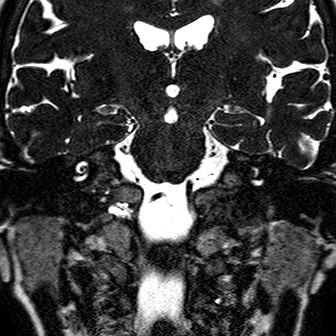
Coronal 1.5 T MRI through the temporal bones and posterior fossa of a woman; standard radiological display.
High-resolution T2-weighted (DRIVE), slice 17 of 40 (counted from the front, 0.7 mm apart).
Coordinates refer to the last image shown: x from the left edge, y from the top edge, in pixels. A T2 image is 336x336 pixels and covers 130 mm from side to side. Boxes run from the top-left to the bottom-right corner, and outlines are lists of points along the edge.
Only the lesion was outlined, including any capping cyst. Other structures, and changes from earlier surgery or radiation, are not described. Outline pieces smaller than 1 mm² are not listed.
There is a left-sided vestibular schwannoma (acoustic neuroma), box {"x1": 241, "y1": 169, "x2": 255, "y2": 176}. Longest in-plane diameter 5.4 mm, perpendicular width 2.9 mm.
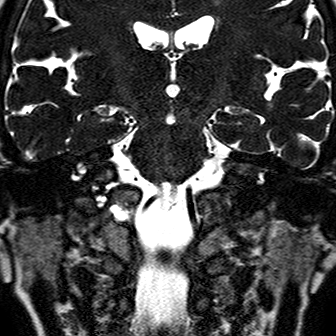
Slice 19 of 40, 1.4 mm further back.
Schwannoma, box {"x1": 223, "y1": 160, "x2": 259, "y2": 176}. Longest in-plane diameter 14 mm, perpendicular width 5.4 mm. It is darker than the cerebrospinal fluid.
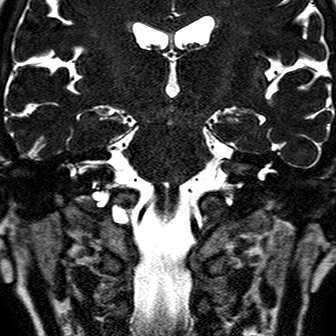
Slice 21 of 40, 1.4 mm further back.
Schwannoma, box {"x1": 221, "y1": 160, "x2": 256, "y2": 175}. Longest in-plane diameter 14 mm, perpendicular width 5.8 mm. It is darker than the cerebrospinal fluid.
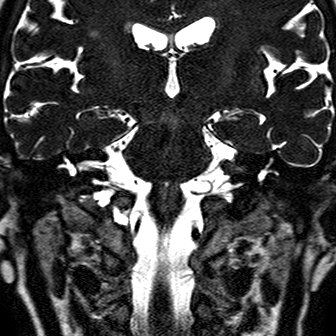
Slice 23 of 40, 1.4 mm further back.
Schwannoma, box {"x1": 221, "y1": 160, "x2": 248, "y2": 175}. Longest in-plane diameter 10 mm, perpendicular width 5.8 mm. Its signal is lower than that of CSF on this sequence.
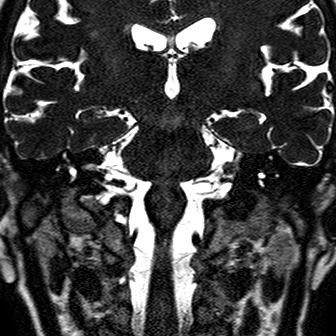
Slice 25 of 40, 1.4 mm further back.
Schwannoma, box {"x1": 223, "y1": 164, "x2": 237, "y2": 174}. Longest in-plane diameter 5.5 mm, perpendicular width 4.5 mm.
These levels pass through most of a left vestibular schwannoma (acoustic neuroma) that spans 9.1 mm from front to back.